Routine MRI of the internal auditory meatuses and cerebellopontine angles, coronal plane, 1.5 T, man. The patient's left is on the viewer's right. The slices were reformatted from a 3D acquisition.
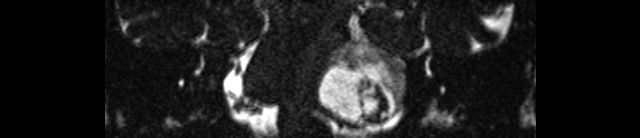
High-resolution T2-weighted (SPACE), slice 43 of 100 (counted from the front, 0.4 mm apart).
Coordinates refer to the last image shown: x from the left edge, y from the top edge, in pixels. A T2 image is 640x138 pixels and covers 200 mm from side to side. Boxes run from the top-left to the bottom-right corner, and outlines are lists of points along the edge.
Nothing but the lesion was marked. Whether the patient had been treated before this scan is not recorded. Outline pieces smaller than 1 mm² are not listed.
On the patient's left side there is a vestibular schwannoma (acoustic neuroma): outline [333, 51], [317, 90], [326, 118], [338, 123], [378, 126], [391, 123], [406, 106], [403, 96], [407, 74], [398, 55], [368, 40], [351, 41]. Longest in-plane diameter 30 mm, perpendicular width 29 mm.
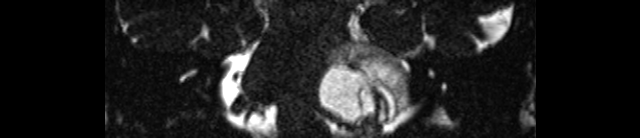
1.2 mm further back: slice 46/100.
The tumor on this image: outline [348, 42], [326, 57], [328, 67], [318, 84], [325, 118], [360, 124], [363, 130], [384, 129], [411, 108], [408, 96], [412, 85], [407, 68], [399, 55], [387, 52], [382, 46], [368, 40]. Longest in-plane diameter 31 mm, perpendicular width 29 mm.
These levels pass through the front part of the tumor, which measures 34 mm from front to back in all.